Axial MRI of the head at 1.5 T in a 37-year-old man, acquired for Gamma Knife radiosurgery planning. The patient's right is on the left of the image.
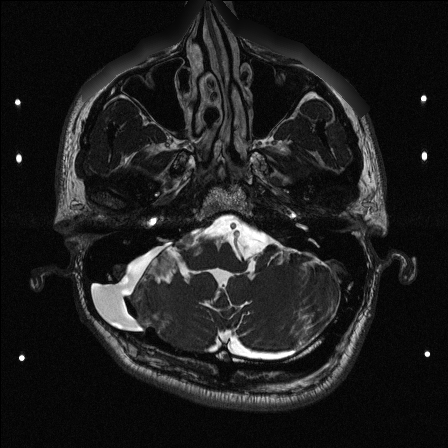
CISS image, slice 27/80 from the bottom; slice spacing 1.5 mm.
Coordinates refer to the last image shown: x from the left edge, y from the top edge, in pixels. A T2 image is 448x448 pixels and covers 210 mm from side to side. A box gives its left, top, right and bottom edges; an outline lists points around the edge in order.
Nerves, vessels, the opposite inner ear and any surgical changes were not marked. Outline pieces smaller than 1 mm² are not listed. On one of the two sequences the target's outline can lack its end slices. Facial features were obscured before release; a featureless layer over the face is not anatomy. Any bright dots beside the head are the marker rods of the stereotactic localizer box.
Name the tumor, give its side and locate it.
On the patient's right side there is a vestibular schwannoma: box left=181, top=233, right=194, bottom=244. On this slice it is 6.1 mm along its longest axis and 5.3 mm across.
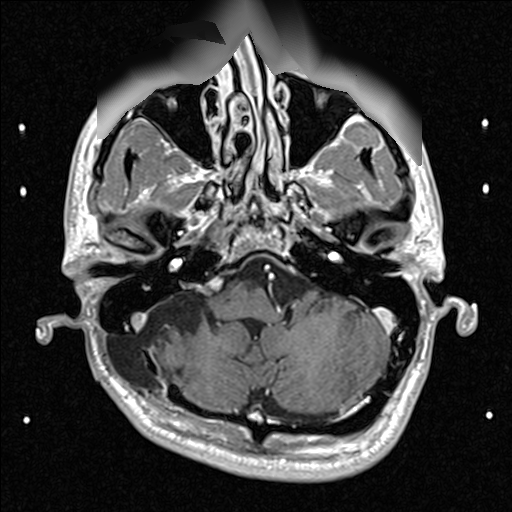
Nearly the same level, post-gadolinium T1-weighted, slice 41/120.
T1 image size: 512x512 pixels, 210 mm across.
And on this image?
Tumor: box left=208, top=277, right=223, bottom=290. On this slice it is 6 mm along its longest axis and 5.2 mm across. It is bright after contrast. This slice clips the lower edge of the tumor.
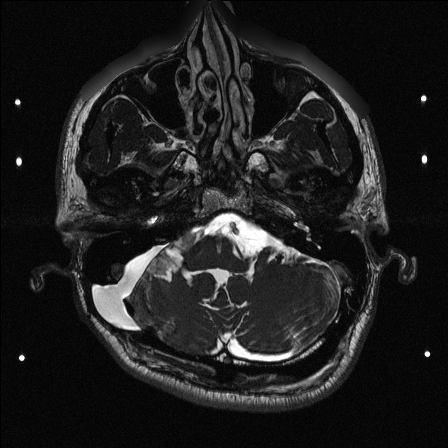
Next slice up, CISS (28 of 80).
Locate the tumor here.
Tumor: box left=180, top=230, right=196, bottom=248. On this slice it is 8.3 mm along its longest axis and 6.6 mm across. It is darker than the cerebrospinal fluid.
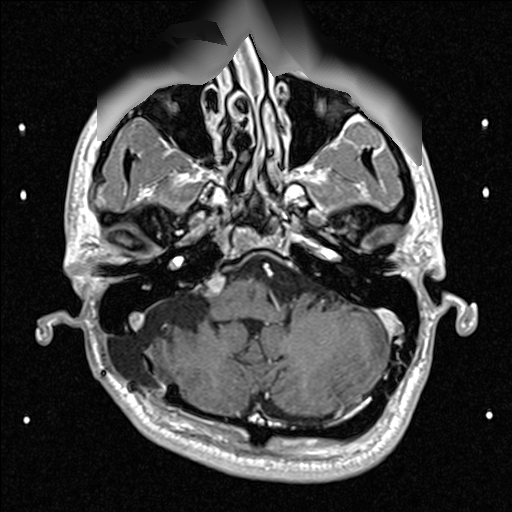
Nearly the same level, post-gadolinium T1-weighted, slice 42/120.
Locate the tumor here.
Tumor: box left=207, top=274, right=225, bottom=294. On this slice it is 8.1 mm along its longest axis and 6.5 mm across. Enhancement is strong and mostly uniform.
These levels pass through the lower part of a right vestibular schwannoma that spans 20 mm from bottom to top.